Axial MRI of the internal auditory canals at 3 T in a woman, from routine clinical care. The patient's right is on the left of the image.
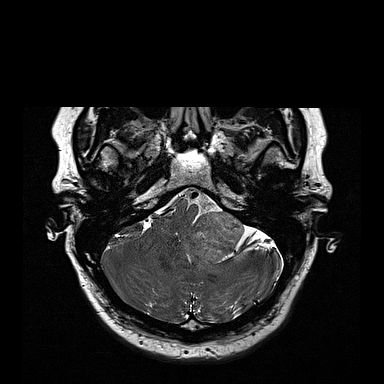
High-resolution T2-weighted (SPACE), slice 26 of 80 (counted upward, 0.5 mm apart).
Findings:
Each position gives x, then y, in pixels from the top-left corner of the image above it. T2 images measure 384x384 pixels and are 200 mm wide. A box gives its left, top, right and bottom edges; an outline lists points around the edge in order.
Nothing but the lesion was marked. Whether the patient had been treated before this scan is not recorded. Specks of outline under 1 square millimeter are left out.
On the patient's left side there is a vestibular schwannoma (acoustic neuroma): box [189, 211, 243, 261]. It measures 30 x 25 mm on this slice (longest diameter and the width at right angles to it). It is darker than the cerebrospinal fluid.
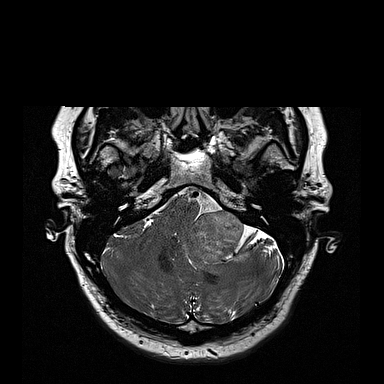
Slice 28 of 80, 1 mm higher.
Schwannoma, box [191, 211, 243, 262]. It measures 28 x 26 mm on this slice (longest diameter and the width at right angles to it). Compared with the bright fluid it appears gray.
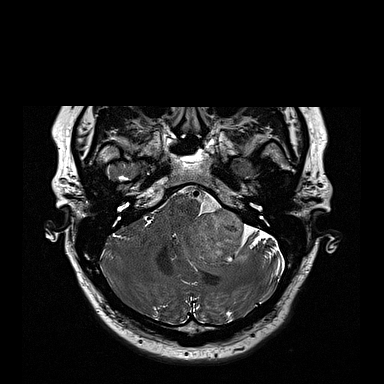
Slice 30 of 80, 1 mm higher.
Schwannoma, box [189, 207, 245, 263]. It measures 32 x 28 mm on this slice (longest diameter and the width at right angles to it). It is darker than the cerebrospinal fluid.
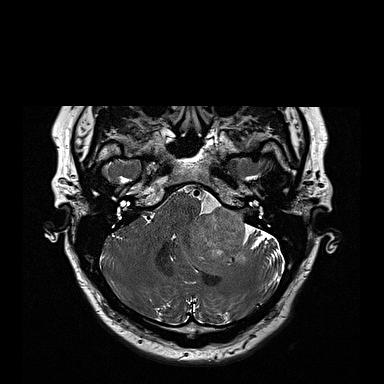
Slice 32 of 80, 1 mm higher.
Schwannoma, box [190, 207, 251, 267]. It measures 37 x 31 mm on this slice (longest diameter and the width at right angles to it). Its signal is lower than that of CSF on this sequence.
Summary:
These levels pass through the lower part of a left vestibular schwannoma (acoustic neuroma) that spans 35 mm from bottom to top.